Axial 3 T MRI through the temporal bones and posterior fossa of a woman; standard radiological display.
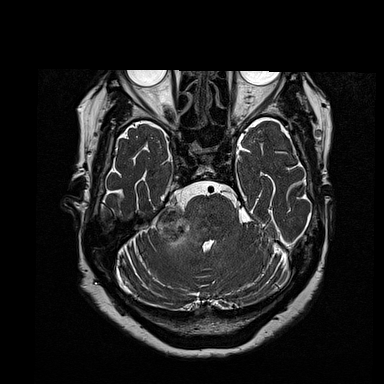
Slice 42 of 60, T2-weighted 3D SPACE (0.5 mm spacing, numbered from below).
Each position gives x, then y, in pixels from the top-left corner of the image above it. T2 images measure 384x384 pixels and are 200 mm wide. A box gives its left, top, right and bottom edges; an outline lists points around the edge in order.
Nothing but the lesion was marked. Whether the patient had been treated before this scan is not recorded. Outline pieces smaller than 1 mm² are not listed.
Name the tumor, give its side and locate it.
On the patient's right side there is a vestibular schwannoma: outline (179 207), (167 207), (166 210), (162 212), (162 214), (158 218), (158 233), (161 238), (166 240), (167 242), (175 241), (178 237), (187 234), (191 230), (191 221), (186 218), (185 211). Longest in-plane diameter 19 mm, perpendicular width 18 mm. Compared with the bright fluid it appears gray.
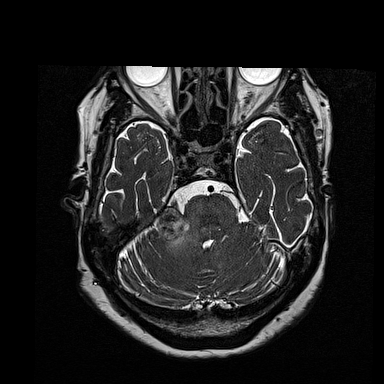
1 mm higher: slice 44/60.
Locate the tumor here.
Tumor: outline (166 207), (158 217), (157 226), (160 236), (166 241), (171 241), (175 239), (177 236), (186 233), (190 229), (191 224), (189 220), (182 216), (176 209). Longest in-plane diameter 18 mm, perpendicular width 18 mm. Compared with the bright fluid it appears gray.
These levels pass through the upper part of the tumor, which is 22 mm tall in all.